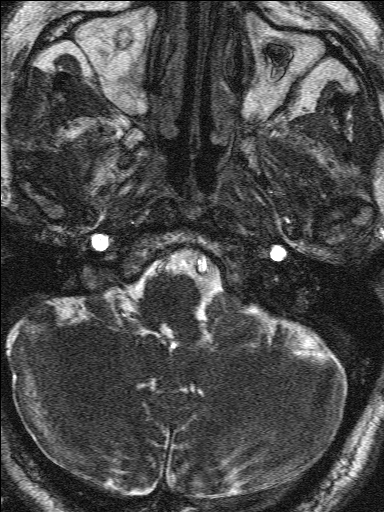
Routine MRI of the internal auditory meatuses and cerebellopontine angles, axial plane, 1.5 T, male patient. The patient's left is on the viewer's right.
Slice 5 of 40, high-resolution T2-weighted (CISS) (0.9 mm spacing, numbered from below).
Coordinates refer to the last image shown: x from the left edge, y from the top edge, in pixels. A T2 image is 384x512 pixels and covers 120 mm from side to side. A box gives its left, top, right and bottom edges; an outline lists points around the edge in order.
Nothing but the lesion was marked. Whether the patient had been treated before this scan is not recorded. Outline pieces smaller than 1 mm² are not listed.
On the patient's left side there is a vestibular schwannoma (acoustic neuroma): outline (214, 294), (209, 301), (206, 314), (206, 330), (215, 346), (220, 350), (234, 350), (256, 342), (262, 330), (260, 321), (254, 315), (247, 315), (243, 304), (234, 297), (220, 293). Longest in-plane diameter 20 mm, perpendicular width 16 mm. It is darker than the cerebrospinal fluid.
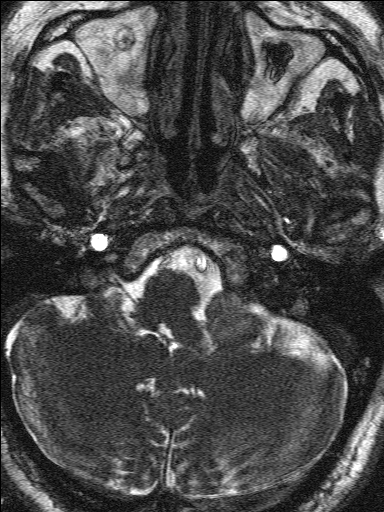
Slice 6 of 40, 0.9 mm higher.
Schwannoma, outline (215, 292), (206, 306), (206, 328), (214, 346), (233, 348), (253, 340), (260, 333), (262, 323), (253, 314), (251, 308), (232, 291). Longest in-plane diameter 19 mm, perpendicular width 17 mm.
These levels pass through the lower part of the tumor, which is 34 mm tall in all.